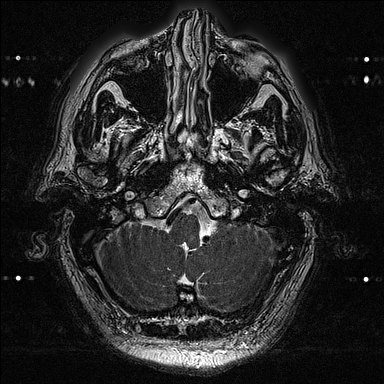
Axial MRI of the head at 1.5 T in a 84-year-old male patient, acquired for Gamma Knife radiosurgery planning. The patient's right is on the left of the image.
High-resolution T2-weighted image, slice 12/40 from the bottom; slice spacing 1.5 mm.
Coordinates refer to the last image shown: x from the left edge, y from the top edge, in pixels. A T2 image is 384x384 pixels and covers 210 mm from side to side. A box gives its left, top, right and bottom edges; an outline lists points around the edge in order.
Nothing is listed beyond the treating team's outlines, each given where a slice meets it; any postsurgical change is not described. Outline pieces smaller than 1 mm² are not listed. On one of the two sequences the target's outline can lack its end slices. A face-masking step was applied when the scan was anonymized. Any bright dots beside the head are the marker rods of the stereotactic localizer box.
Left vestibular schwannoma: outline (x=235, y=225), (x=230, y=230), (x=227, y=230), (x=223, y=227), (x=224, y=222), (x=226, y=219), (x=233, y=220). On this slice it is 6.7 mm along its longest axis and 5.9 mm across. Compared with the bright fluid it appears gray.
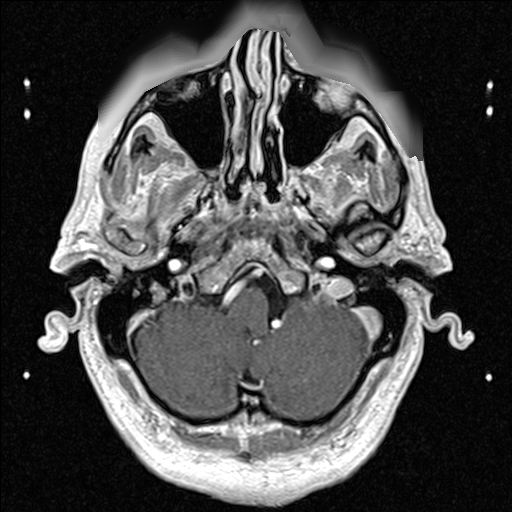
T1-weighted with contrast image at about the same level (slice 26 of 120).
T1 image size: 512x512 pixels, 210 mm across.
Schwannoma, box x1=302, y1=300, x2=312, y2=309. On this slice it is 4.9 mm along its longest axis and 4.2 mm across. This slice clips the lower edge of the tumor.
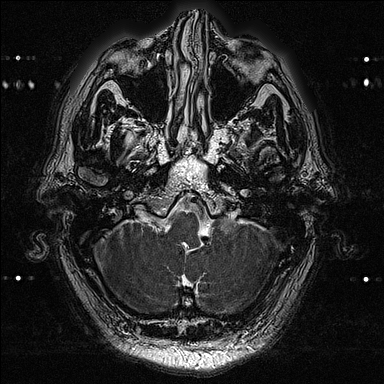
Next slice up, high-resolution T2-weighted (13 of 40).
Schwannoma, outline (x=238, y=223), (x=238, y=226), (x=237, y=228), (x=229, y=234), (x=225, y=234), (x=219, y=231), (x=219, y=229), (x=218, y=222), (x=224, y=216), (x=231, y=216), (x=235, y=217). On this slice it is 11 mm along its longest axis and 11 mm across.
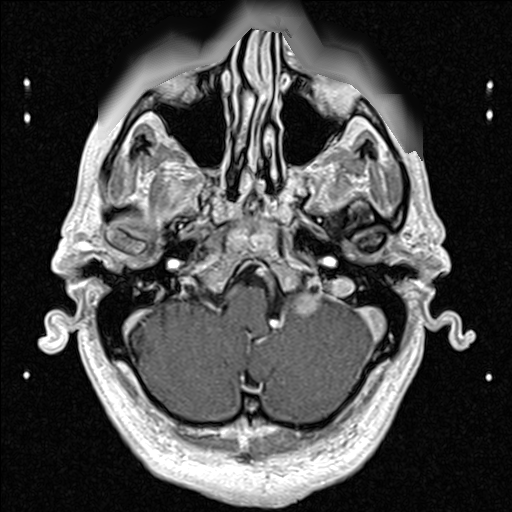
T1-weighted with contrast image at about the same level (slice 27 of 120).
Schwannoma, outline (x=301, y=295), (x=306, y=294), (x=313, y=297), (x=317, y=301), (x=319, y=307), (x=316, y=310), (x=308, y=316), (x=304, y=317), (x=296, y=313), (x=296, y=302). On this slice it is 10 mm along its longest axis and 8.9 mm across. Enhancement is strong and mostly uniform.
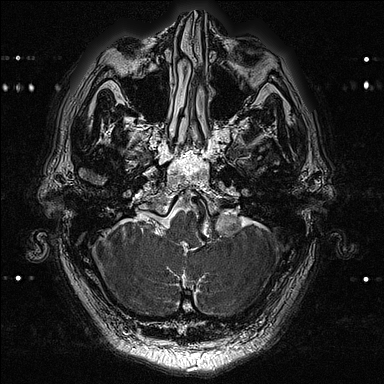
Next slice up, high-resolution T2-weighted (14 of 40).
Schwannoma, outline (x=241, y=219), (x=241, y=224), (x=239, y=229), (x=234, y=234), (x=228, y=237), (x=223, y=236), (x=216, y=232), (x=214, y=226), (x=215, y=219), (x=218, y=215), (x=222, y=212), (x=225, y=211), (x=236, y=214). On this slice it is 15 mm along its longest axis and 14 mm across. Its signal is lower than that of CSF on this sequence.
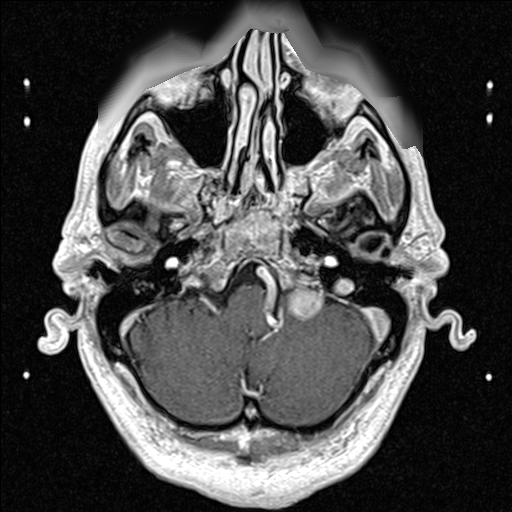
T1-weighted with contrast image at about the same level (slice 28 of 120).
Schwannoma, outline (x=288, y=307), (x=289, y=301), (x=298, y=289), (x=302, y=288), (x=319, y=293), (x=323, y=304), (x=321, y=309), (x=318, y=313), (x=305, y=321), (x=298, y=319), (x=291, y=314). On this slice it is 14 mm along its longest axis and 13 mm across.
These levels pass through the lower part of the tumor, which is 30 mm tall in all.